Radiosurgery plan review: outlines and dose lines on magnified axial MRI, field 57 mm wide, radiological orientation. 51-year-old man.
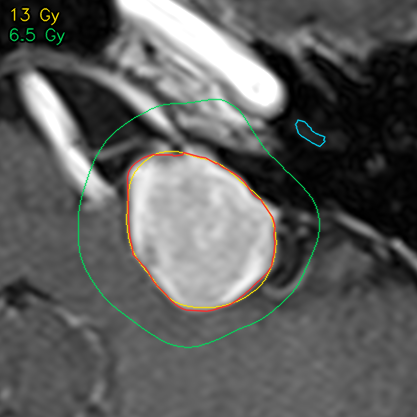
Contrast-enhanced T1-weighted, lower part of the target.
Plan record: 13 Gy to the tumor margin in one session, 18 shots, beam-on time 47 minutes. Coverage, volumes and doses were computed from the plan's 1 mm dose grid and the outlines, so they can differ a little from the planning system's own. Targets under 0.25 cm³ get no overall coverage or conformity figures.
A left vestibular schwannoma is outlined in red. The prescription dose of 13 Gy is drawn in yellow and the 6.5 Gy isodose in green. Cyan: the left cochlea. On this slice about 98% of the target is inside the prescription isodose. The cochlea lies outside the 6.5 Gy line on this slice.
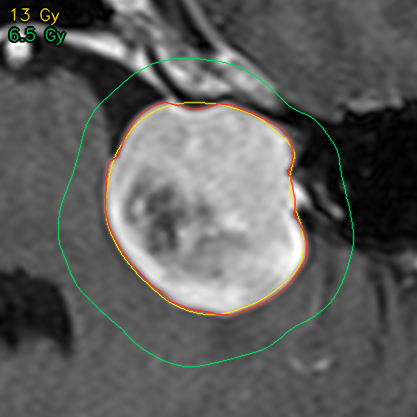
Contrast-enhanced T1-weighted, largest cross-section of the target.
On this slice about 97% of the target is inside the prescription isodose.
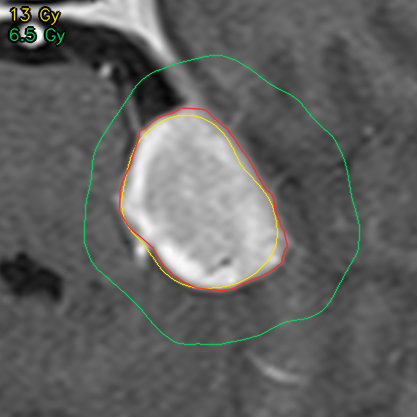
Upper level, contrast-enhanced T1-weighted.
On this slice about 92% of the target is inside the prescription isodose.
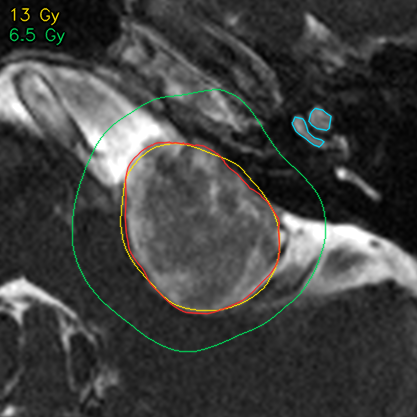
Cochlear level, thin-slice T2-weighted CISS.
On this slice about 98% of the target is inside the prescription isodose. The cochlea lies outside the 6.5 Gy line on this slice.
Target 9.7 cm³; prescription isodose volume 9.6 cm³; coverage ~96%; selectivity ~0.97; Paddick conformity index ~0.92; gradient index ~2.6; maximum dose ~32 Gy (prescription at the 41% isodose).
Whole-cochlea dose: mean ~3.7 Gy, maximum ~5.3 Gy.